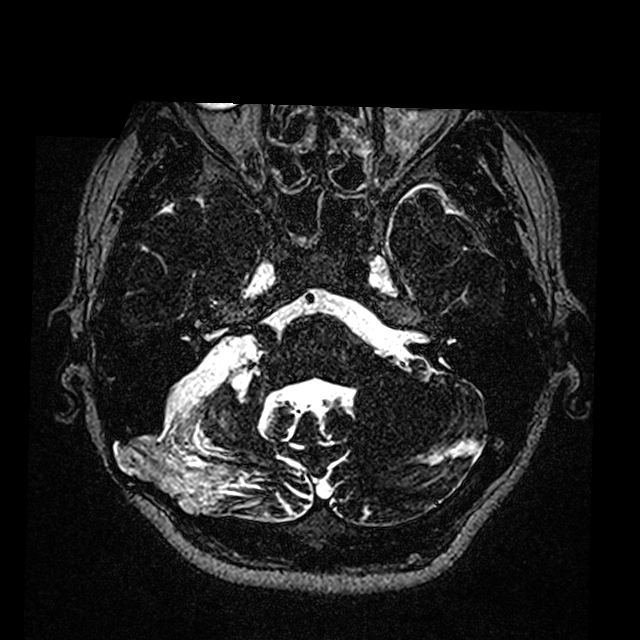
Routine MRI of the internal auditory meatuses and cerebellopontine angles, axial plane, 1.5 T, man. The patient's left is on the viewer's right.
T2-weighted 3D SPACE, slice 36 of 72 (counted upward, 0.6 mm apart).
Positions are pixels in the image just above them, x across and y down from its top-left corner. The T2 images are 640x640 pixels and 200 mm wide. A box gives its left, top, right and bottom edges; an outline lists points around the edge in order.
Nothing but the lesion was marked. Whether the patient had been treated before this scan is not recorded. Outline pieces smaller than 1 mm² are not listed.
There is a right-sided vestibular schwannoma (acoustic neuroma), outline [229,333], [232,335], [254,335], [264,349], [270,348], [277,342], [277,335], [275,330], [267,324], [248,325], [245,323], [236,323], [231,325]. On this slice it is 15 mm along its longest axis and 7.8 mm across. Its signal is lower than that of CSF on this sequence.
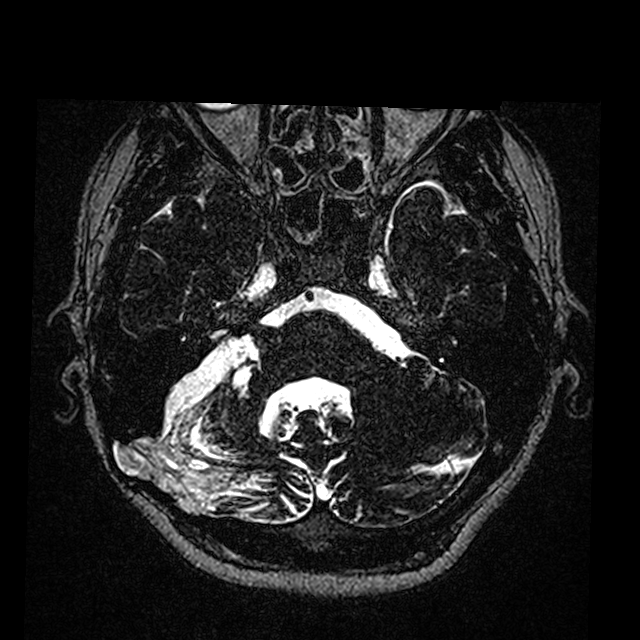
Slice 38 of 72.
The tumor on this image: outline [227,327], [227,332], [233,337], [244,335], [246,333], [252,334], [256,346], [263,351], [274,352], [279,349], [283,343], [283,334], [281,330], [277,328], [263,327], [252,322], [245,322], [241,325], [231,325]. On this slice it is 18 mm along its longest axis and 8.1 mm across.
Largest axial size 18 x 8.1 mm, craniocaudal extent 13 mm, volume 0.52 cm³ (from the T2 outlines on all slices).